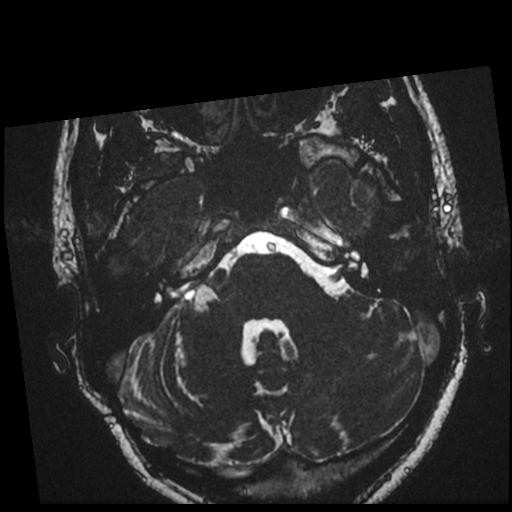
Routine MRI of the internal auditory meatuses and cerebellopontine angles, axial plane, 1.5 T, male patient. The patient's left is on the viewer's right.
Slice 44 of 84, FIESTA (0.4 mm spacing, numbered from below).
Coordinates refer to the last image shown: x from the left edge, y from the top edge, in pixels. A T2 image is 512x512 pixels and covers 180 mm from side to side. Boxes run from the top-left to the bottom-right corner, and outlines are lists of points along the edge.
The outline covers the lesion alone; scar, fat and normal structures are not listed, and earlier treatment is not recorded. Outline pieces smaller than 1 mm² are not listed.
There is a right-sided vestibular schwannoma (acoustic neuroma), outline [225, 269], [217, 269], [207, 281], [201, 281], [198, 279], [190, 285], [190, 288], [195, 290], [195, 302], [192, 306], [195, 313], [205, 313], [208, 311], [209, 301], [220, 301], [216, 295], [216, 291], [220, 289], [223, 284], [226, 284]. Longest in-plane diameter 19 mm, perpendicular width 12 mm.
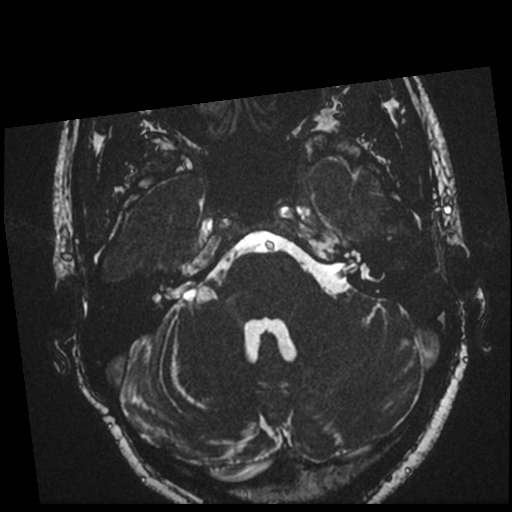
1.2 mm higher: slice 47/84.
Schwannoma, 2 parts, box left=195, top=283, right=218, bottom=305; box left=220, top=269, right=225, bottom=275.
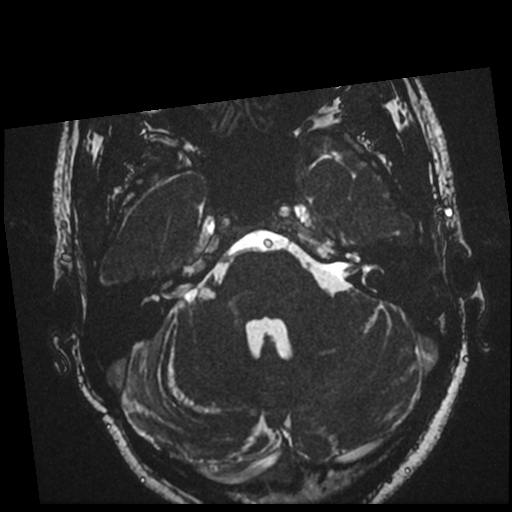
1.2 mm higher: slice 50/84.
Schwannoma, box left=196, top=287, right=217, bottom=301. Longest in-plane diameter 8 mm, perpendicular width 5.9 mm.
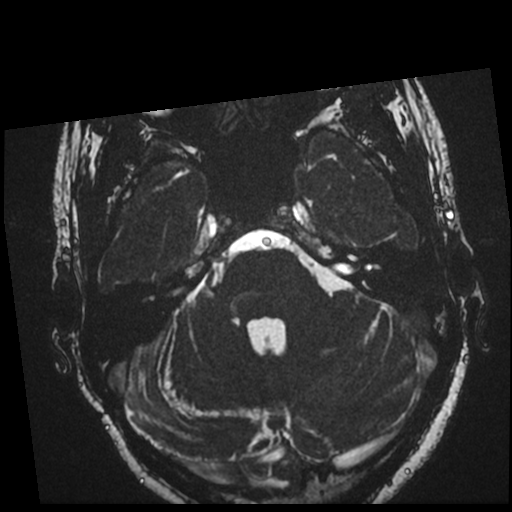
1.2 mm higher: slice 53/84.
Schwannoma, box left=201, top=288, right=214, bottom=298. Longest in-plane diameter 5.3 mm, perpendicular width 3.3 mm. The tumor's outline ends on this slice.
These levels pass through the upper part of the tumor, which is 15 mm tall in all.